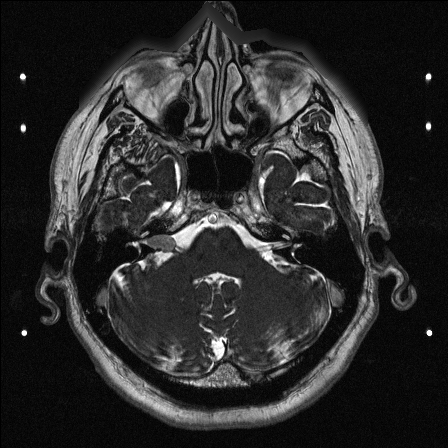
Stereotactic planning MRI (1.5 T), axial, 67-year-old man. Standard radiological display.
CISS image, slice 25/80 from the bottom; slice spacing 1.5 mm.
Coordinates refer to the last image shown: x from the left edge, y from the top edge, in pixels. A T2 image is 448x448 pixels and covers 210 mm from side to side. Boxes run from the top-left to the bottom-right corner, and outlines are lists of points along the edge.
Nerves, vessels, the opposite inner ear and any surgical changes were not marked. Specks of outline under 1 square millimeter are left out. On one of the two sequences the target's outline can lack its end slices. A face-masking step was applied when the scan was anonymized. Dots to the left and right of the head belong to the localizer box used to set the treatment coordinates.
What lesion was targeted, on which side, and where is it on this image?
On the patient's right side there is a vestibular schwannoma: outline [176, 242], [174, 249], [168, 252], [164, 252], [160, 248], [154, 248], [146, 242], [147, 239], [154, 236], [162, 234], [171, 236]. Longest in-plane diameter 14 mm, perpendicular width 8.2 mm. Compared with the bright fluid it appears gray.
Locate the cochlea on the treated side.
Right cochlea: box left=140, top=231, right=149, bottom=238.
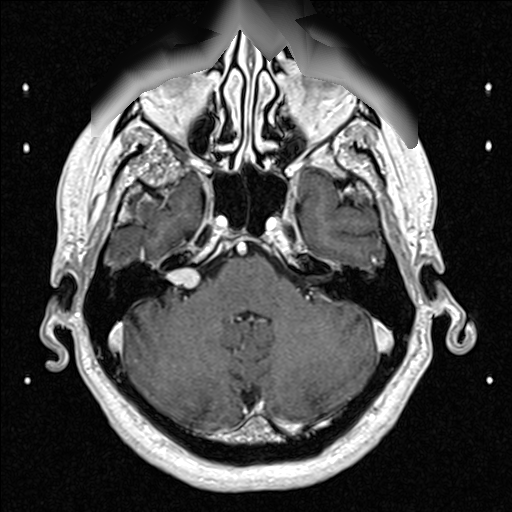
Nearly the same level, post-gadolinium T1-weighted, slice 33/120.
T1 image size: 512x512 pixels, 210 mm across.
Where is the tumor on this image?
Tumor: outline [166, 277], [168, 273], [185, 268], [195, 270], [200, 277], [197, 284], [192, 288], [187, 288], [183, 284], [175, 285]. Longest in-plane diameter 14 mm, perpendicular width 8.2 mm. Enhancement is strong and mostly uniform.
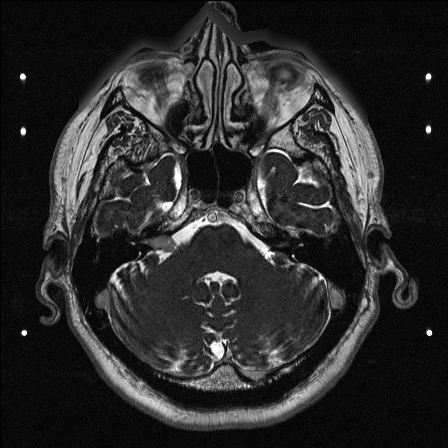
Next slice up, CISS (26 of 80).
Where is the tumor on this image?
Tumor: outline [174, 242], [173, 248], [168, 252], [164, 251], [161, 248], [155, 249], [148, 242], [149, 239], [160, 236], [171, 237]. Longest in-plane diameter 12 mm, perpendicular width 7.2 mm. Its signal is lower than that of CSF on this sequence.
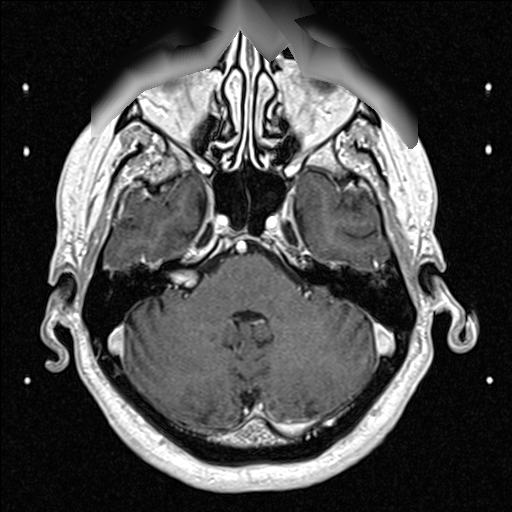
Nearly the same level, post-gadolinium T1-weighted, slice 34/120.
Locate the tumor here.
Tumor: outline [171, 274], [180, 271], [194, 272], [197, 276], [196, 283], [191, 287], [186, 287], [184, 284], [175, 283], [171, 276]. Longest in-plane diameter 11 mm, perpendicular width 6.9 mm. It is bright after contrast. The tumor's outline ends on this slice.
These levels pass through the upper part of a right vestibular schwannoma that spans 7.5 mm from bottom to top.
At their closest over all slices, the outlines of the tumor and the cochlea are 1.8 mm apart.